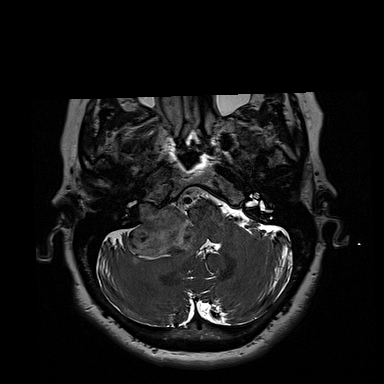
Routine clinical MRI of the inner ear region (axial, 3 T), female patient; right side of the patient on the left.
Slice 36 of 88, T2-weighted 3D SPACE (0.5 mm spacing, numbered from below).
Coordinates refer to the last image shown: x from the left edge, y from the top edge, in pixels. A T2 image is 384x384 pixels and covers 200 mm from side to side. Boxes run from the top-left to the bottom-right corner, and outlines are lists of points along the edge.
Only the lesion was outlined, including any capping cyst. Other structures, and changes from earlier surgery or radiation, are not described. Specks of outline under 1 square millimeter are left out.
On the patient's right side there is a vestibular schwannoma: box {"left": 130, "top": 203, "right": 196, "bottom": 257}. It measures 35 x 31 mm on this slice (longest diameter and the width at right angles to it). Compared with the bright fluid it appears gray.
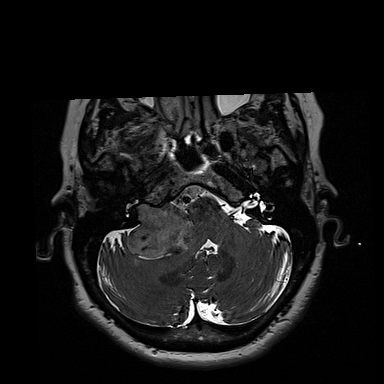
Slice 38 of 88, 1 mm higher.
Tumor: box {"left": 127, "top": 204, "right": 195, "bottom": 258}. It measures 36 x 31 mm on this slice (longest diameter and the width at right angles to it). It is darker than the cerebrospinal fluid.
These levels pass through the middle part of the tumor, which is 34 mm tall in all.